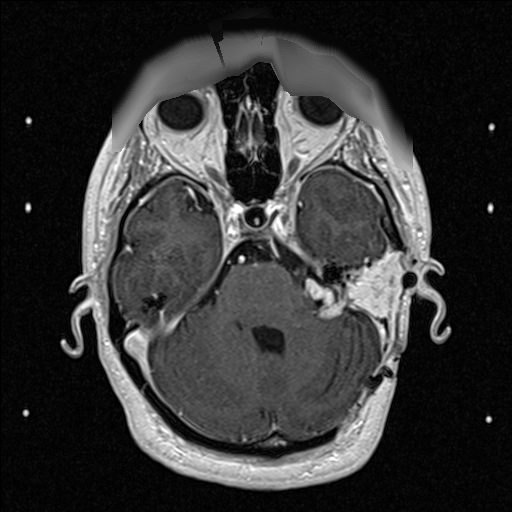
Stereotactic planning MRI (1.5 T), axial, 54-year-old female patient. Standard radiological display.
Post-gadolinium T1-weighted, slice 40 of 120 (counted upward, 1.5 mm apart).
FINDINGS:
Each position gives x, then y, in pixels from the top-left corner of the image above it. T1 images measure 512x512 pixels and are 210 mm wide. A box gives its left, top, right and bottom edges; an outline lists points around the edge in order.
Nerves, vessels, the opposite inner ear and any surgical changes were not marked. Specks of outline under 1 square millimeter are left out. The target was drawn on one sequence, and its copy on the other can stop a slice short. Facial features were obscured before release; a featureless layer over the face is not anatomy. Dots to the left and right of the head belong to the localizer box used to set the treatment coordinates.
Vestibular schwannoma (acoustic neuroma) on the left, outline (337,316), (329,320), (319,317), (309,297), (306,296), (303,293), (305,288), (306,280), (309,278), (314,280), (321,286), (331,290), (343,303), (342,310). Longest in-plane diameter 20 mm, perpendicular width 11 mm. It enhances unevenly, with darker areas inside.
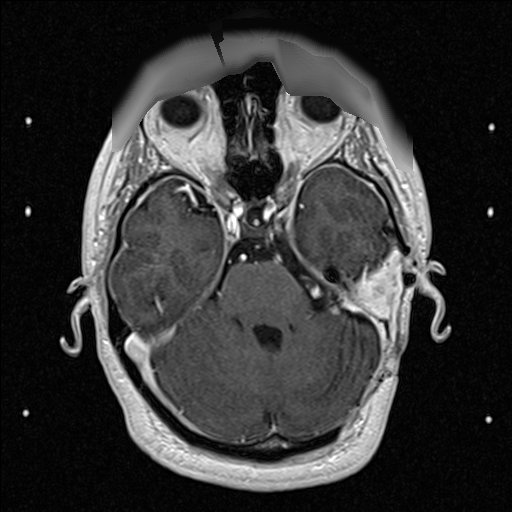
Slice 41 of 120, post-gadolinium T1-weighted.
The tumor on this image: box (x1=311 y1=285 x2=321 y2=298). Longest in-plane diameter 5.7 mm, perpendicular width 4.4 mm. It is bright after contrast. This is the highest slice with a tumor outline.
Impression:
These levels pass through the upper part of the tumor, which is 20 mm tall in all.